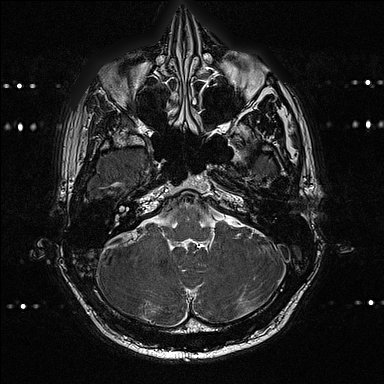
Axial MRI of the head at 1.5 T in a 48-year-old man, acquired for Gamma Knife radiosurgery planning. The patient's right is on the left of the image.
Thin-slice T2-weighted TSE image, slice 22/40 from the bottom; slice spacing 1.5 mm.
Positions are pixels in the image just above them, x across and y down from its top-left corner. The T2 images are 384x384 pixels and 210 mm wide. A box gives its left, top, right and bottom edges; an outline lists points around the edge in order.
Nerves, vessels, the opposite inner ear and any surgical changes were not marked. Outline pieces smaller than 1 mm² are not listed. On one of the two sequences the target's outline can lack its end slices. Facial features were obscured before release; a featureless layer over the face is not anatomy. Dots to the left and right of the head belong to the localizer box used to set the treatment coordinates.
Vestibular schwannoma (acoustic neuroma) on the left, box left=231, top=219, right=240, bottom=227. Longest in-plane diameter 5 mm, perpendicular width 4.2 mm.
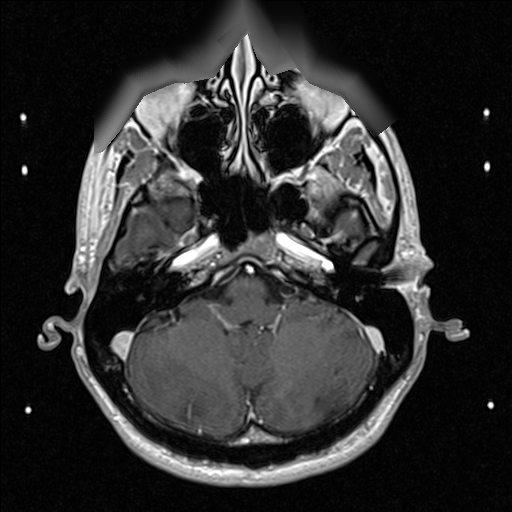
Nearly the same level, contrast-enhanced T1-weighted, slice 33/120.
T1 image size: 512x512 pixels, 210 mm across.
Schwannoma, box left=309, top=297, right=315, bottom=301. Longest in-plane diameter 2.3 mm, perpendicular width 1.5 mm. It is bright after contrast. This is the lowest slice with a tumor outline.
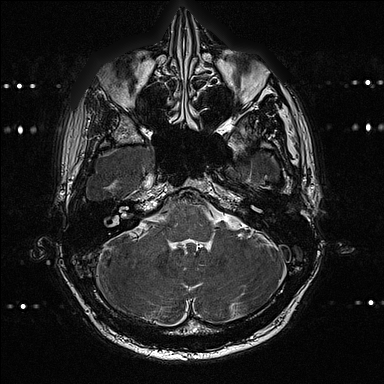
Thin-slice T2-weighted TSE, one slice higher (23/40).
Schwannoma, outline [242, 224], [239, 229], [233, 230], [229, 228], [227, 225], [227, 222], [230, 217], [233, 216], [238, 218], [241, 222]. Longest in-plane diameter 8.6 mm, perpendicular width 7.5 mm.
Left cochlea: box left=251, top=205, right=260, bottom=212.
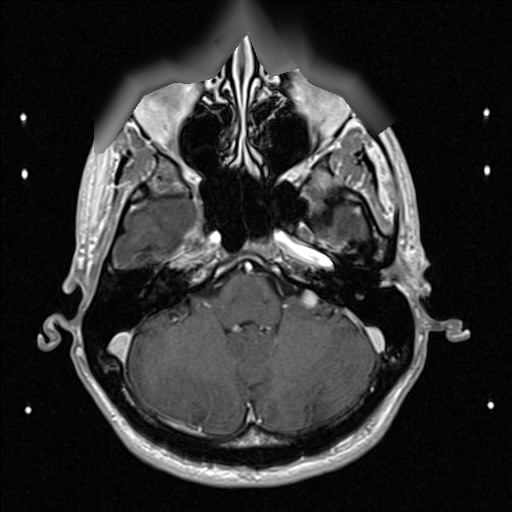
Nearly the same level, contrast-enhanced T1-weighted, slice 34/120.
Schwannoma, outline [305, 292], [310, 292], [313, 294], [318, 299], [317, 304], [314, 308], [307, 308], [302, 303], [302, 299]. Longest in-plane diameter 7.5 mm, perpendicular width 6.2 mm. Enhancement is strong and mostly uniform.
These levels pass through the lower part of the tumor, which is 16 mm tall in all.
The shortest distance from the tumor to the cochlea, over all slices, is 2.2 mm.